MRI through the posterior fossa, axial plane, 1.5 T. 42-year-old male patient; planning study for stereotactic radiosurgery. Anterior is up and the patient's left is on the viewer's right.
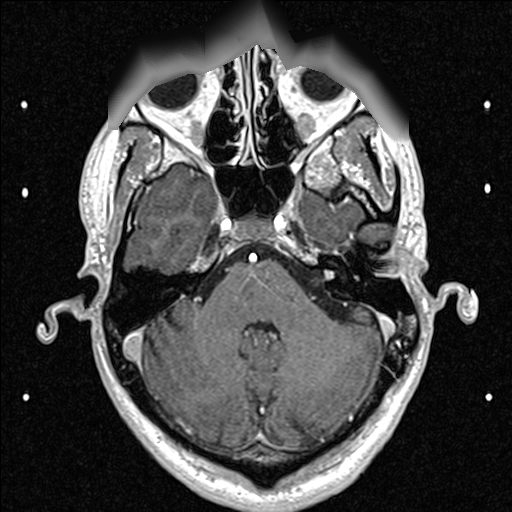
Contrast-enhanced T1-weighted, slice 40 of 160 (counted upward, 1 mm apart).
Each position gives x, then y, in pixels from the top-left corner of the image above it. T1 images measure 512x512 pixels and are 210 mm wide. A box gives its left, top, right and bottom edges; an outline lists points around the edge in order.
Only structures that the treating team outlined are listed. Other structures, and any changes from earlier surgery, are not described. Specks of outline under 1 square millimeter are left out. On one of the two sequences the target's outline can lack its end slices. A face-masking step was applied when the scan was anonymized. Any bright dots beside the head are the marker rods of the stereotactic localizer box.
Vestibular schwannoma on the left, box {"left": 324, "top": 270, "right": 334, "bottom": 279}. It measures 4.7 x 4.1 mm on this slice (longest diameter and the width at right angles to it). The lesion enhances.
Cochlea on the left, box {"left": 330, "top": 261, "right": 339, "bottom": 269}.
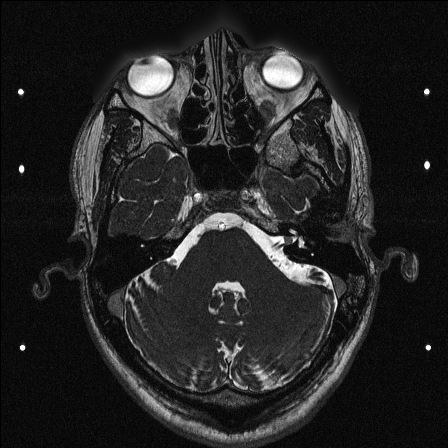
Heavily T2-weighted 3D CISS image at about the same level (slice 22 of 80).
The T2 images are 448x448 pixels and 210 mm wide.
The tumor on this image: box {"left": 284, "top": 236, "right": 292, "bottom": 245}. It measures 4.6 x 4.1 mm on this slice (longest diameter and the width at right angles to it).
Cochlea on the left, box {"left": 289, "top": 229, "right": 297, "bottom": 235}.
Largest axial size 4.7 x 4.1 mm, craniocaudal extent 5 mm, volume 0.04 cm³ (from the T1 outlines on all slices).
The shortest distance from the tumor to the cochlea, over all slices, is 1.7 mm.